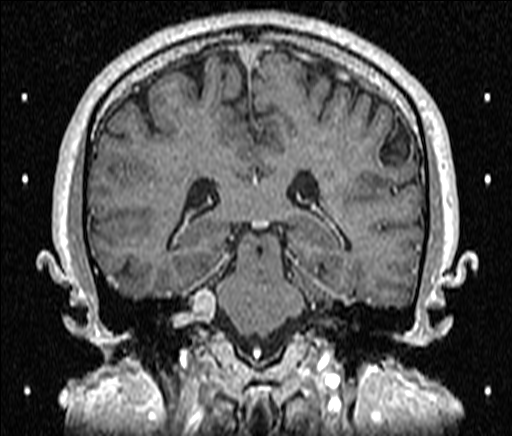
65-year-old male patient. Coronal views rebuilt from the axial 3D planning MRI (1.5 T), patient's right on the left.
Coronal view 1/3 (anterior first), T1-weighted with contrast.
Findings:
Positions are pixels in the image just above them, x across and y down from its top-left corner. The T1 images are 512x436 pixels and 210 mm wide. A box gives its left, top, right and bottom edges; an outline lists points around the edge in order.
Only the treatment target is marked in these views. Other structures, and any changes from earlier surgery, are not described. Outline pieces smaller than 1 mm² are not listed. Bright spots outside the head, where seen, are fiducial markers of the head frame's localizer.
On the patient's right side there is a vestibular schwannoma (acoustic neuroma): box {"left": 175, "top": 288, "right": 216, "bottom": 327}. Transverse 17 mm, craniocaudal 16 mm in this plane. It is bright after contrast.
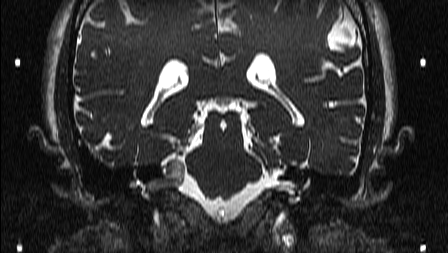
The same plane, CISS.
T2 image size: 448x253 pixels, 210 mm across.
Schwannoma, box {"left": 149, "top": 158, "right": 185, "bottom": 192}. Transverse 17 mm, craniocaudal 16 mm in this plane. Its signal is lower than that of CSF on this sequence.
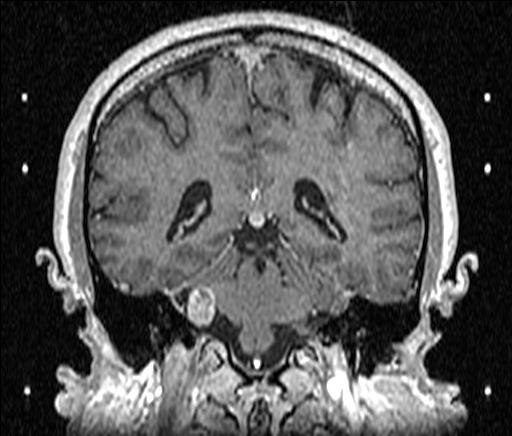
Coronal view 2/3 (anterior first), T1-weighted with contrast.
Schwannoma, box {"left": 187, "top": 284, "right": 216, "bottom": 328}. Transverse 12 mm, craniocaudal 18 mm in this plane. The lesion enhances.
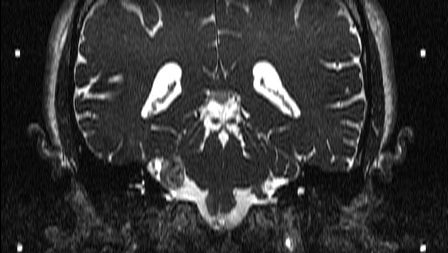
The same plane, CISS.
Schwannoma, box {"left": 160, "top": 154, "right": 185, "bottom": 192}. Transverse 12 mm, craniocaudal 18 mm in this plane. It is darker than the cerebrospinal fluid.
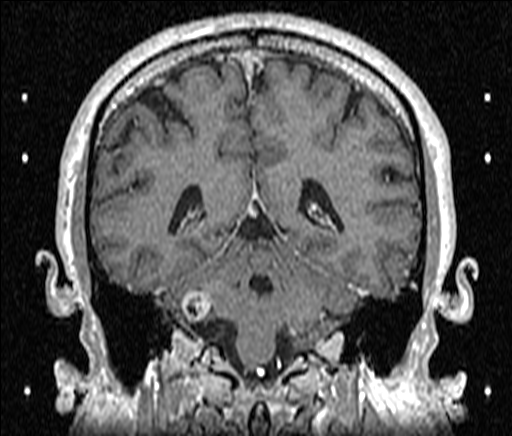
Coronal view 3/3 (anterior first), T1-weighted with contrast.
Schwannoma, box {"left": 182, "top": 291, "right": 212, "bottom": 321}. Transverse 12 mm, craniocaudal 12 mm in this plane. The enhancement is patchy, and part of the lesion stays darker.
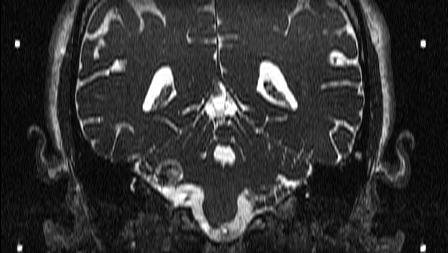
The same plane, CISS.
Schwannoma, box {"left": 155, "top": 160, "right": 181, "bottom": 186}. Transverse 12 mm, craniocaudal 12 mm in this plane. Its signal is lower than that of CSF on this sequence.
IMPRESSION:
Overall extent on T1: 17 mm transverse, 18 mm anteroposterior, 18 mm craniocaudal. Volume 2.0 cm³.